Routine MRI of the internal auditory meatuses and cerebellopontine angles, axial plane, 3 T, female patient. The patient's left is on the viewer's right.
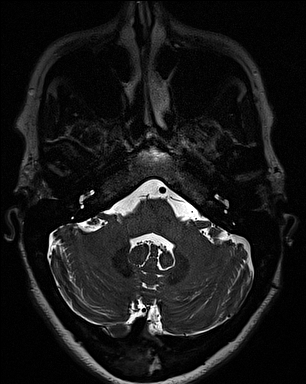
T2-weighted 3D SPACE image, slice 21/60 from the bottom; slice spacing 0.5 mm.
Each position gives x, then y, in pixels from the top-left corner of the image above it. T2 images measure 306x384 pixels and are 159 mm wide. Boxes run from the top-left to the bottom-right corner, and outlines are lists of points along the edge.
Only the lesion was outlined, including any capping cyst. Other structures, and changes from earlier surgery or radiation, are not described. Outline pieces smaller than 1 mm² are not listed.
Left vestibular schwannoma (acoustic neuroma): box {"x1": 208, "y1": 201, "x2": 214, "y2": 205}. On this slice it is 3.4 mm along its longest axis and 2.7 mm across. This is the lowest slice with a tumor outline.
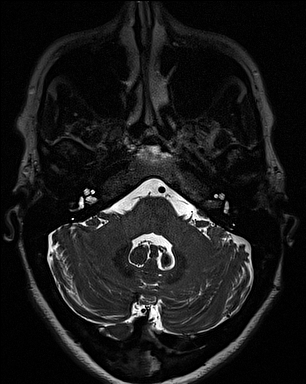
1 mm higher: slice 23/60.
Schwannoma, 2 parts, outline (204 203), (204 206), (206 206), (208 208), (219 208), (222 205), (222 202), (214 201), (214 200), (208 200); box {"x1": 198, "y1": 211, "x2": 207, "y2": 219}. Its signal is lower than that of CSF on this sequence.
These levels pass through the lower part of a left vestibular schwannoma (acoustic neuroma) that spans 7 mm from bottom to top.